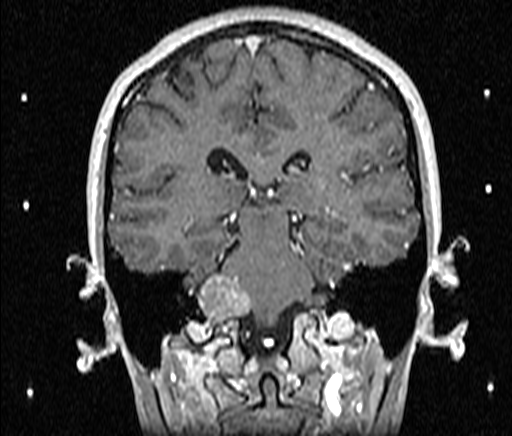
Stereotactic planning MRI (1.5 T), 37-year-old female patient, reformatted in the coronal plane from axial slices. Superior is up; the patient's left is on the viewer's right.
Contrast-enhanced T1-weighted 3D gradient-echo, coronal plane 1 of 3, front to back.
Findings:
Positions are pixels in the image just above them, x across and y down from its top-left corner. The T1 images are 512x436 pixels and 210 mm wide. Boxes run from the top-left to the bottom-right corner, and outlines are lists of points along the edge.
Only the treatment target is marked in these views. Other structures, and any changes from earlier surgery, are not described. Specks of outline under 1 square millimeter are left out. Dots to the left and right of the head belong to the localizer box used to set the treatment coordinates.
Acoustic neuroma (vestibular schwannoma) on the right, box {"x1": 198, "y1": 273, "x2": 251, "y2": 320}. Transverse 22 mm, craniocaudal 19 mm in this plane. Enhancement is strong and mostly uniform.
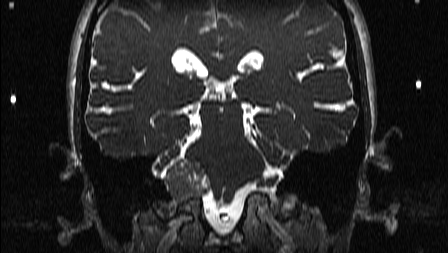
The same plane, CISS.
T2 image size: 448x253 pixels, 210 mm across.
Schwannoma, box {"x1": 164, "y1": 158, "x2": 210, "y2": 200}. Transverse 22 mm, craniocaudal 20 mm in this plane. Compared with the bright fluid it appears gray.
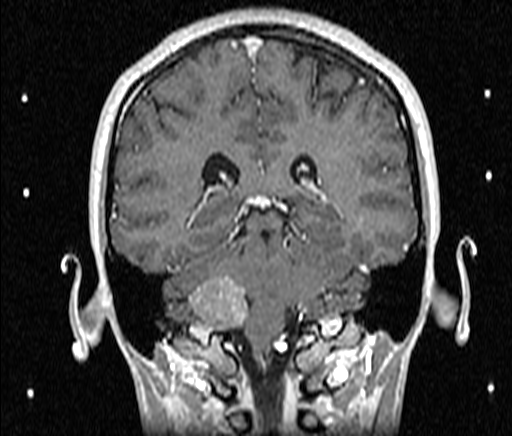
Contrast-enhanced T1-weighted 3D gradient-echo, coronal plane 2 of 3, front to back.
Schwannoma, box {"x1": 191, "y1": 280, "x2": 247, "y2": 330}. Transverse 23 mm, craniocaudal 21 mm in this plane. The lesion enhances fairly homogeneously.
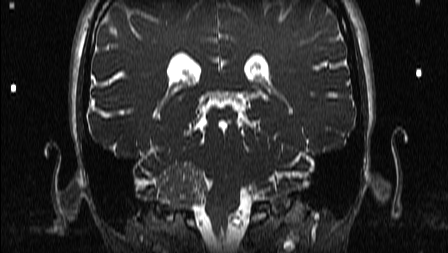
The same plane, CISS.
Schwannoma, box {"x1": 158, "y1": 164, "x2": 207, "y2": 208}. Transverse 23 mm, craniocaudal 21 mm in this plane.
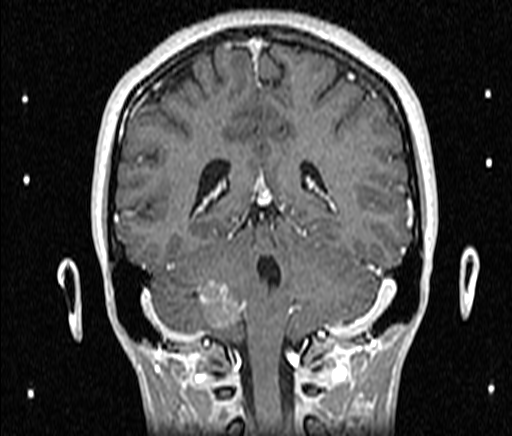
Contrast-enhanced T1-weighted 3D gradient-echo, coronal plane 3 of 3, front to back.
Schwannoma, box {"x1": 198, "y1": 284, "x2": 240, "y2": 329}. Transverse 17 mm, craniocaudal 18 mm in this plane.
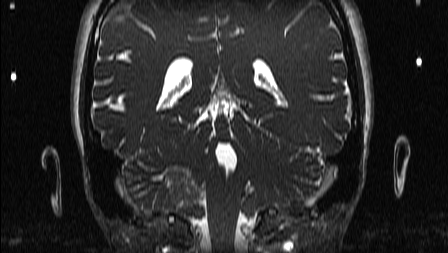
The same plane, CISS.
Schwannoma, box {"x1": 164, "y1": 168, "x2": 201, "y2": 207}. Transverse 17 mm, craniocaudal 18 mm in this plane. Compared with the bright fluid it appears gray.
IMPRESSION:
From the outlines on all axial T1 slices, the tumor spans 25 mm from side to side, 23 mm from front to back and 24 mm from bottom to top; its volume is 5.6 cm³.